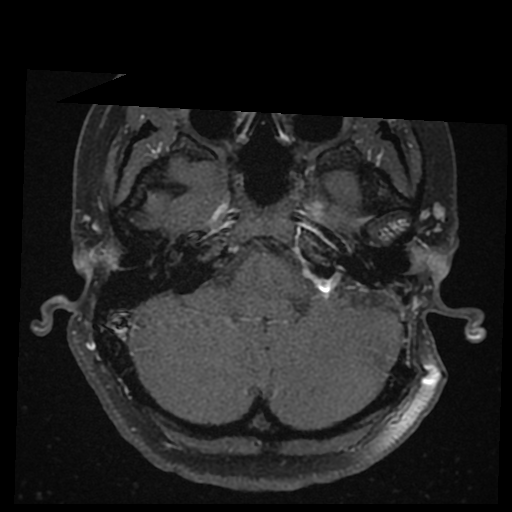
Routine MRI of the internal auditory meatuses and cerebellopontine angles, axial plane, 1.5 T, female patient. The patient's left is on the viewer's right.
Post-gadolinium T1-weighted image, slice 7/17 from the bottom; slice spacing 2.5 mm.
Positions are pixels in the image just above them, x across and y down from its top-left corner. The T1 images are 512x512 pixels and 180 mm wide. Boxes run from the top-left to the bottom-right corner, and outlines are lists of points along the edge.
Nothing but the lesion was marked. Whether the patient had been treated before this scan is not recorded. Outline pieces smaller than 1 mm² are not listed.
On the patient's left side there is a vestibular schwannoma (acoustic neuroma): outline [301,271], [304,277], [311,279], [316,285], [325,290], [332,290], [340,281], [340,272], [336,272], [335,276], [331,279], [321,280], [320,278], [313,275], [307,267], [305,267]. On this slice it is 14 mm along its longest axis and 7.4 mm across. It enhances and is brighter than brain. This is the lowest slice with a tumor outline.
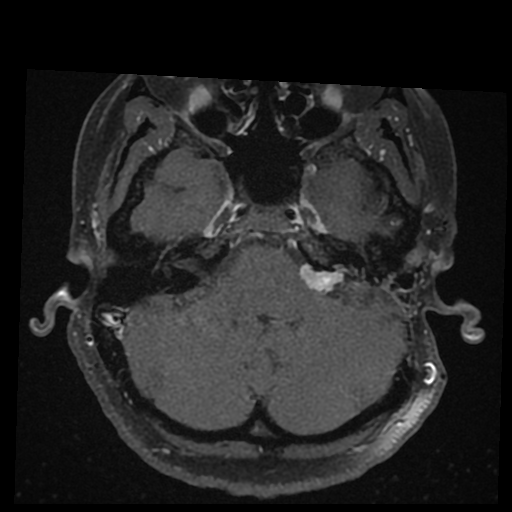
Slice 8 of 17, 2.5 mm higher.
Schwannoma, box {"left": 300, "top": 264, "right": 344, "bottom": 293}. On this slice it is 16 mm along its longest axis and 9.3 mm across. It enhances strongly and fairly evenly.
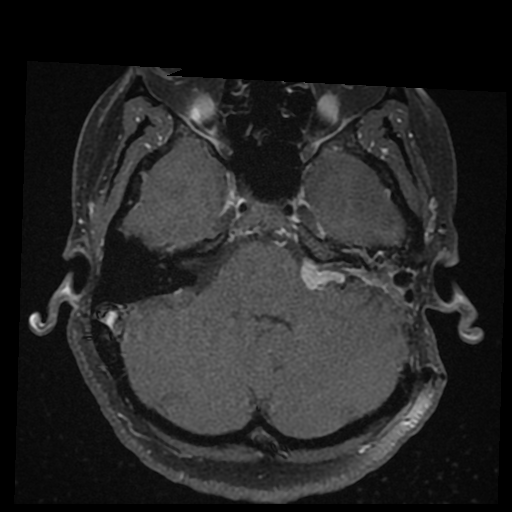
Slice 9 of 17, 2.5 mm higher.
Schwannoma, outline [304,259], [301,269], [301,278], [304,281], [304,283], [312,290], [319,290], [326,286], [329,282], [334,282], [337,284], [346,283], [346,277], [344,274], [338,272], [321,272], [318,269], [318,266], [315,262]. On this slice it is 17 mm along its longest axis and 10 mm across. It enhances strongly and fairly evenly.
The tumor is at its widest on slice 9: 17 x 10 mm. Over all slices it is 15 mm tall, with a volume of 0.86 cm³.